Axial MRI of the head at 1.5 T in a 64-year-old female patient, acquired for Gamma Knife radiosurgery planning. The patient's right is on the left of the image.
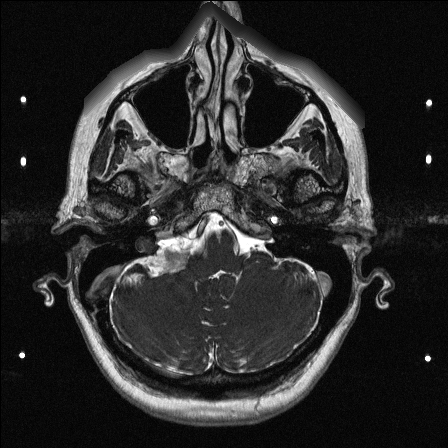
High-resolution T2-weighted (CISS), slice 26 of 80 (counted upward, 1.5 mm apart).
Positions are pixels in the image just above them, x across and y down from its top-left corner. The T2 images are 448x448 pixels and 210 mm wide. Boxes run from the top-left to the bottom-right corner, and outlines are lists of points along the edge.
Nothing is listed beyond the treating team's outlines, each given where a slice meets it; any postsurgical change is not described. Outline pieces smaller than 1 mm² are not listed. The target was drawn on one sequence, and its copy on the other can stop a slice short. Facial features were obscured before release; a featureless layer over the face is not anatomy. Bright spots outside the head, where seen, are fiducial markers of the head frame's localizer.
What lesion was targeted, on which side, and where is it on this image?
Right acoustic neuroma (vestibular schwannoma): box {"x1": 164, "y1": 251, "x2": 187, "y2": 268}. On this slice it is 11 mm along its longest axis and 8.9 mm across. It is darker than the cerebrospinal fluid.
This level passes through the lower part of the tumor, which is 22 mm tall in all.